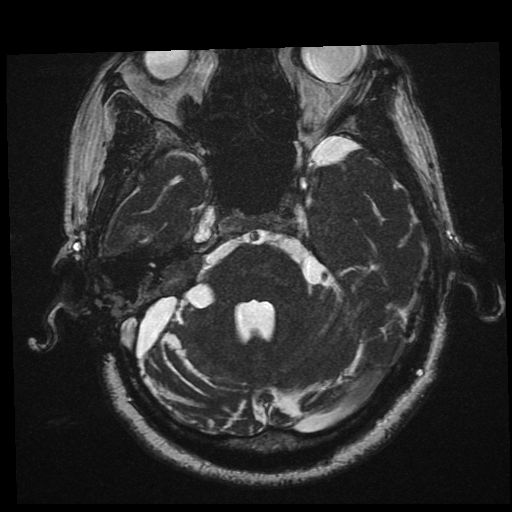
Routine MRI of the internal auditory meatuses and cerebellopontine angles, axial plane, 1.5 T, female patient. The patient's left is on the viewer's right.
FIESTA, slice 50 of 64 (counted upward, 0.5 mm apart).
Findings:
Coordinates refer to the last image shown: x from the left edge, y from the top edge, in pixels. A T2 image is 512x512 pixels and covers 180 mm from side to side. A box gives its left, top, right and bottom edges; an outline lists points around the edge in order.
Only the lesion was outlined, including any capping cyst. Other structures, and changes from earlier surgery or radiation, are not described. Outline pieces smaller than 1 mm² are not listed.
Vestibular schwannoma on the right, outline (202 258), (195 255), (186 261), (176 260), (162 268), (160 284), (162 293), (167 296), (182 296), (187 290), (192 289), (195 286), (197 277), (202 269). Longest in-plane diameter 19 mm, perpendicular width 12 mm. It is darker than the cerebrospinal fluid.
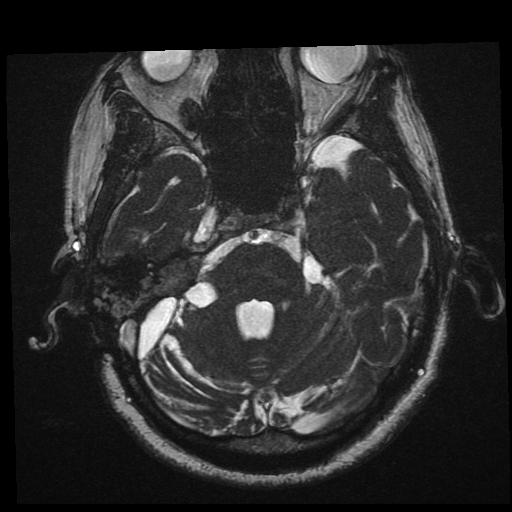
1 mm higher: slice 52/64.
The tumor on this image: outline (201 259), (197 257), (193 257), (187 261), (175 259), (161 270), (160 279), (157 281), (156 293), (162 295), (178 294), (190 288), (197 280), (201 267). Longest in-plane diameter 20 mm, perpendicular width 12 mm. Compared with the bright fluid it appears gray.
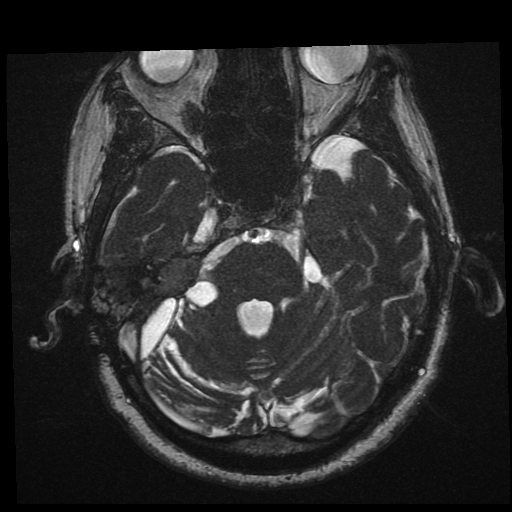
1 mm higher: slice 54/64.
The tumor on this image: outline (199 257), (168 261), (163 266), (161 275), (158 278), (156 284), (156 295), (159 297), (178 295), (190 288), (196 281), (200 272). Longest in-plane diameter 20 mm, perpendicular width 12 mm.
IMPRESSION:
Largest axial size 20 x 12 mm, craniocaudal extent 12 mm, volume 1.1 cm³ (from the T2 outlines on all slices).